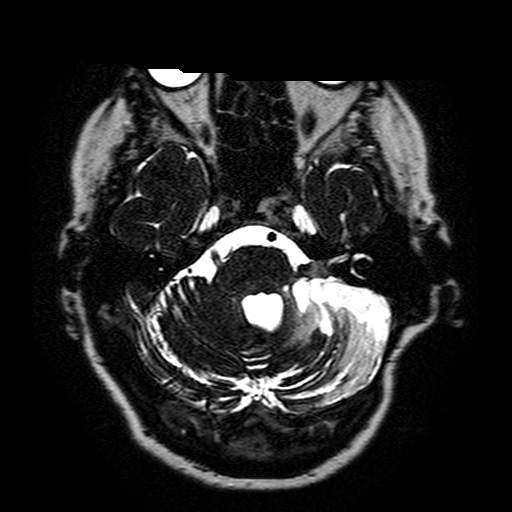
Routine clinical MRI of the inner ear region (axial, 1.5 T), woman; right side of the patient on the left.
Heavily T2-weighted image, slice 44/72 from the bottom; slice spacing 0.6 mm.
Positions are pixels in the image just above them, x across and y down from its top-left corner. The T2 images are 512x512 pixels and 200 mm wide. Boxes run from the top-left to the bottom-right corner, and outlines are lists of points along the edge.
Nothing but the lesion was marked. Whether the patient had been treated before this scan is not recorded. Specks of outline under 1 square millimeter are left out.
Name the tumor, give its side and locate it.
There is a left-sided vestibular schwannoma (acoustic neuroma), outline (327 263), (323 262), (323 261), (320 261), (320 260), (317 260), (315 262), (310 262), (309 264), (304 264), (300 268), (301 275), (306 279), (311 279), (314 277), (327 277), (330 273), (330 270), (327 267). It measures 12 x 8.1 mm on this slice (longest diameter and the width at right angles to it). Its signal is lower than that of CSF on this sequence.
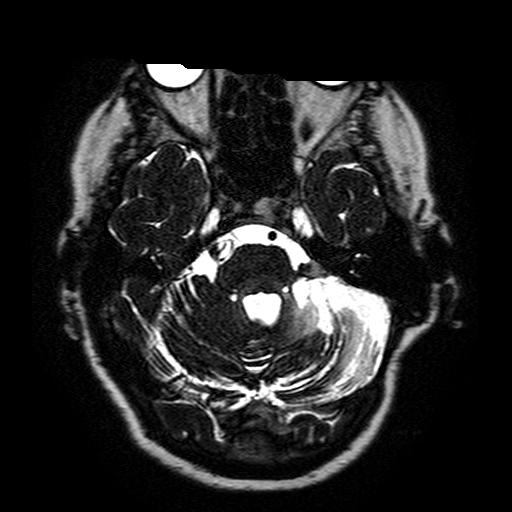
Slice 46 of 72, 1.2 mm higher.
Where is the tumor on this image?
The tumor on this image: outline (301 268), (301 273), (303 275), (305 275), (306 277), (320 277), (320 276), (326 274), (326 272), (323 268), (323 265), (316 260), (309 260), (308 262), (304 263). It measures 10 x 7.3 mm on this slice (longest diameter and the width at right angles to it).
These levels pass through the upper part of a left vestibular schwannoma (acoustic neuroma) that spans 19 mm from bottom to top.